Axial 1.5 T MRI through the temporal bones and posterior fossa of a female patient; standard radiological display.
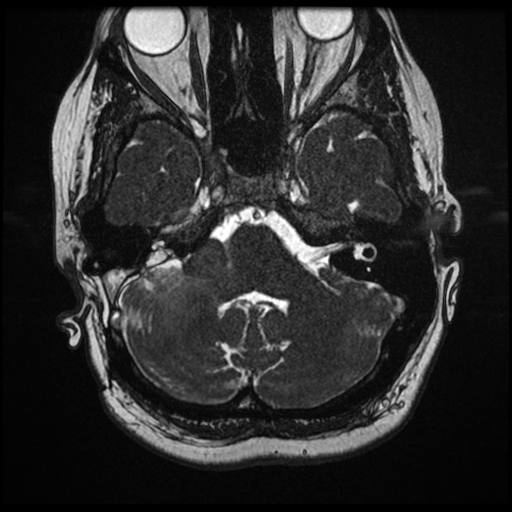
FIESTA image, slice 59/116 from the bottom; slice spacing 0.5 mm.
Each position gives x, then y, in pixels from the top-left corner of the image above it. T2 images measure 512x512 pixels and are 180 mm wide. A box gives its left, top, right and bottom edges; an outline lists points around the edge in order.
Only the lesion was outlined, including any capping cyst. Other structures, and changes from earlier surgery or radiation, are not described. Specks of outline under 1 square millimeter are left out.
Vestibular schwannoma on the right, box (x1=182 y1=238 x2=227 y2=278). Longest in-plane diameter 18 mm, perpendicular width 12 mm. Compared with the bright fluid it appears gray.
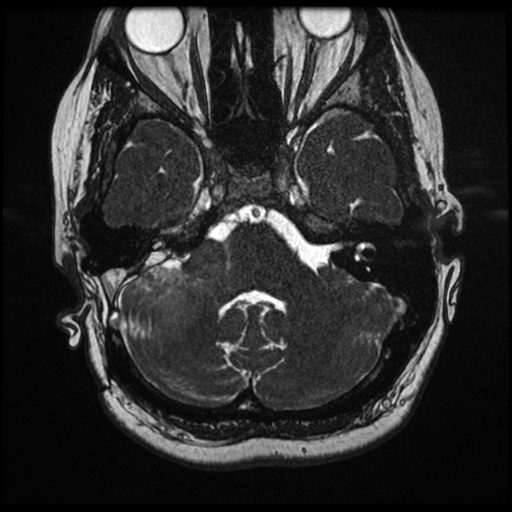
Slice 61 of 116.
Tumor: box (x1=182 y1=238 x2=227 y2=279). Longest in-plane diameter 17 mm, perpendicular width 14 mm. Compared with the bright fluid it appears gray.
Largest axial size 18 x 12 mm, craniocaudal extent 18 mm, volume 1.8 cm³ (from the T2 outlines on all slices).